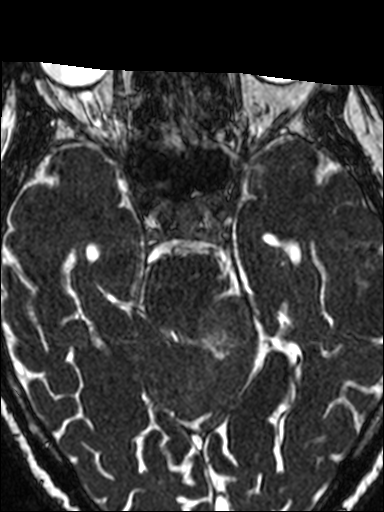
Routine MRI of the internal auditory meatuses and cerebellopontine angles, axial plane, 1.5 T, male patient. The patient's left is on the viewer's right.
High-resolution T2-weighted (CISS) image, slice 72/88 from the bottom; slice spacing 0.7 mm.
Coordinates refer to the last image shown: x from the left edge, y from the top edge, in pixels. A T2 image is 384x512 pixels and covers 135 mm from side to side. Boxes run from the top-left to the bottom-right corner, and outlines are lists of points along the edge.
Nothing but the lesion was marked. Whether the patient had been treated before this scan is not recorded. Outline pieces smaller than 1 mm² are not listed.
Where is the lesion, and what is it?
Left vestibular schwannoma: 2 parts, outline (220,298), (211,305), (203,317), (203,335), (207,343), (219,351), (240,352), (250,344), (253,332), (252,316), (247,305), (238,297); box (x1=215 y1=278 x2=231 y2=297). Compared with the bright fluid it appears gray.
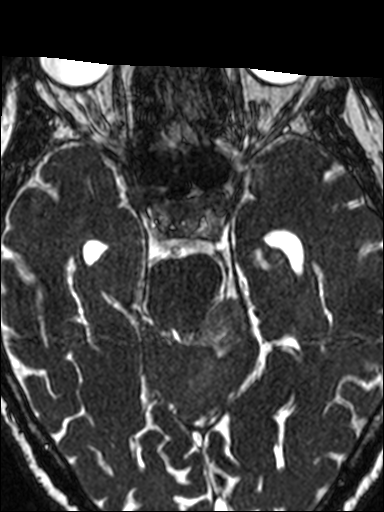
1.4 mm higher: slice 74/88.
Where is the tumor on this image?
The tumor on this image: outline (236,300), (228,299), (221,302), (209,312), (203,321), (204,328), (202,335), (204,339), (220,350), (231,349), (236,346), (242,338), (242,308). Longest in-plane diameter 18 mm, perpendicular width 15 mm. Compared with the bright fluid it appears gray.
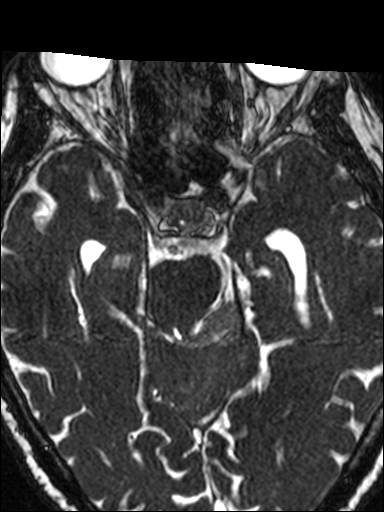
1.4 mm higher: slice 76/88.
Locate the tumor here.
The tumor on this image: outline (232,304), (220,307), (214,313), (205,318), (202,322), (202,328), (205,334), (216,342), (227,344), (233,341), (237,336), (238,314), (235,306). Longest in-plane diameter 14 mm, perpendicular width 13 mm. Its signal is lower than that of CSF on this sequence.
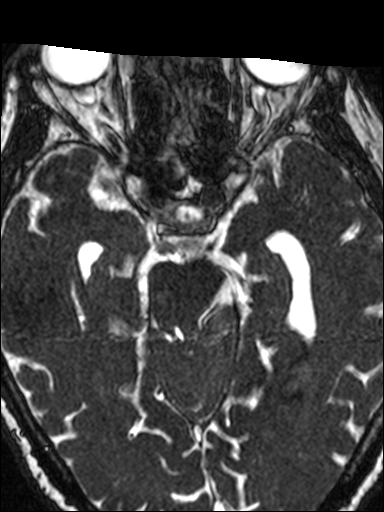
1.4 mm higher: slice 78/88.
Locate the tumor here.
The tumor on this image: outline (229,308), (222,307), (216,314), (213,314), (211,316), (211,318), (205,323), (204,333), (206,335), (215,336), (215,335), (218,335), (223,330), (230,330), (231,311). Longest in-plane diameter 12 mm, perpendicular width 8.2 mm.
These levels pass through the upper part of a left vestibular schwannoma that spans 43 mm from bottom to top.